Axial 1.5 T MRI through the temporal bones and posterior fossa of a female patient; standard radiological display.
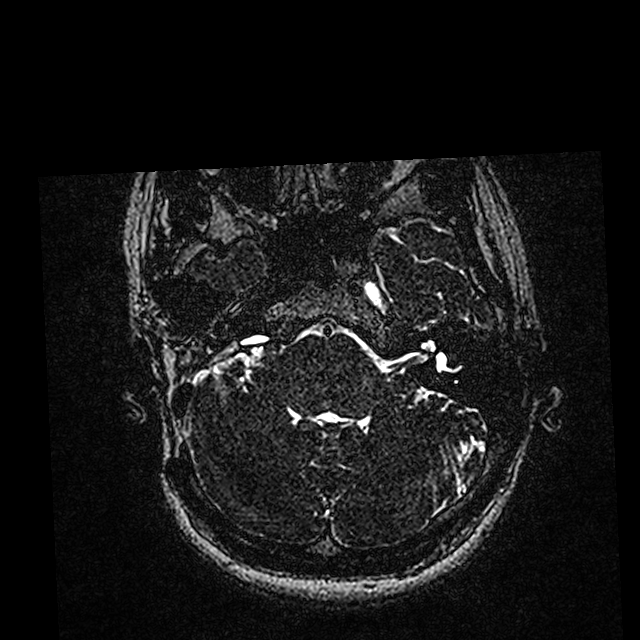
High-resolution T2-weighted (SPACE), slice 37 of 72 (counted upward, 0.6 mm apart).
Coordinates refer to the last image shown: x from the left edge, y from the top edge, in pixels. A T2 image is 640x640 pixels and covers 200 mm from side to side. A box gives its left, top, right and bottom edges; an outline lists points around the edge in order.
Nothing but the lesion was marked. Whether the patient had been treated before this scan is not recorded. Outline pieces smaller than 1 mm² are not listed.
Vestibular schwannoma on the right, box left=264, top=341, right=279, bottom=351. It measures 5 x 3.7 mm on this slice (longest diameter and the width at right angles to it).
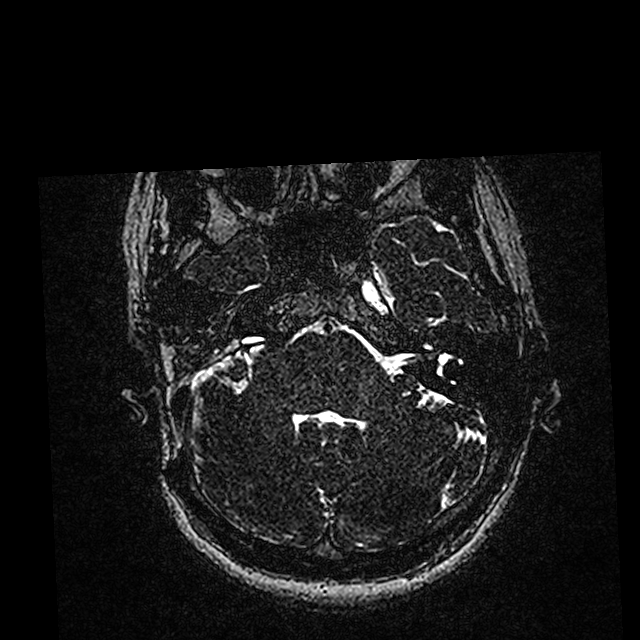
Slice 39 of 72, 1.2 mm higher.
Schwannoma, box left=267, top=342, right=281, bottom=351. It measures 4.7 x 3.3 mm on this slice (longest diameter and the width at right angles to it).
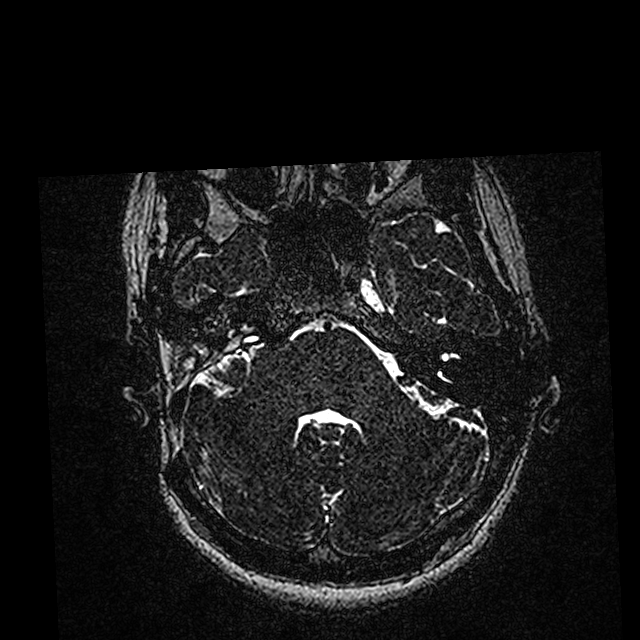
Slice 41 of 72, 1.2 mm higher.
Schwannoma, box left=267, top=339, right=288, bottom=351. It measures 7.5 x 3.5 mm on this slice (longest diameter and the width at right angles to it).
These levels pass through the lower part of the tumor, which is 7.2 mm tall in all.